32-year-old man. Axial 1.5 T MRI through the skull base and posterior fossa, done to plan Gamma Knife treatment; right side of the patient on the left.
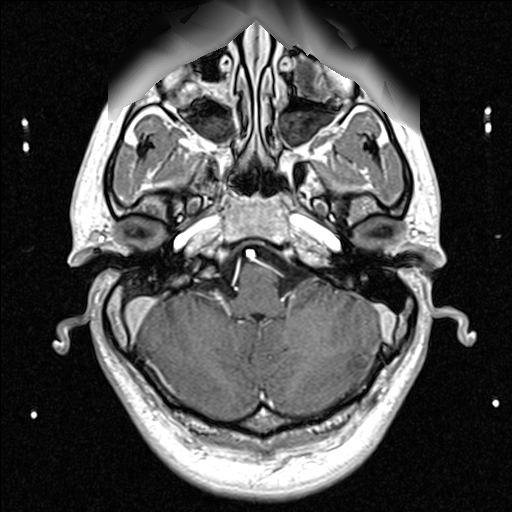
T1-weighted with contrast, slice 27 of 120 (counted upward, 1.5 mm apart).
Findings:
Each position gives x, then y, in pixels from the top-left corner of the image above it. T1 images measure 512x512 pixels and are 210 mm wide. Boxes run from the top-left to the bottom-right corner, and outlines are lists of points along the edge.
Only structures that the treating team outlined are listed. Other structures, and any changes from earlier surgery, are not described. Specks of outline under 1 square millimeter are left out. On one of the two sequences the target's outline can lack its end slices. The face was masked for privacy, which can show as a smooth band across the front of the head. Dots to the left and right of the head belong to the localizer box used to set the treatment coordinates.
Right acoustic neuroma (vestibular schwannoma): 2 parts, box {"x1": 202, "y1": 267, "x2": 213, "y2": 278}; box {"x1": 194, "y1": 266, "x2": 198, "y2": 271}. It enhances and is brighter than brain. This slice clips the lower edge of the tumor.
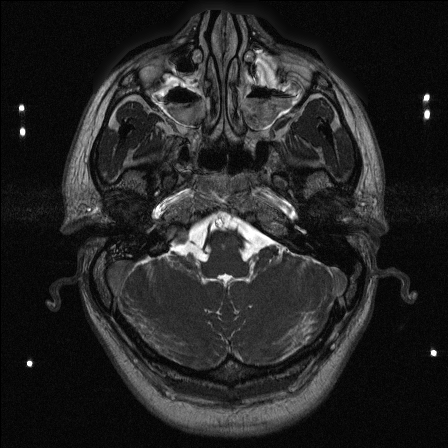
High-resolution T2-weighted (CISS), slice 16 of 80 (counted upward, 1.5 mm apart).
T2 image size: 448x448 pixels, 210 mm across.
Tumor: outline (188 236), (186 241), (183 244), (180 245), (174 242), (167 236), (169 233), (172 233), (174 230), (178 231), (180 230), (185 232). On this slice it is 9.6 mm along its longest axis and 7.1 mm across. It is darker than the cerebrospinal fluid.
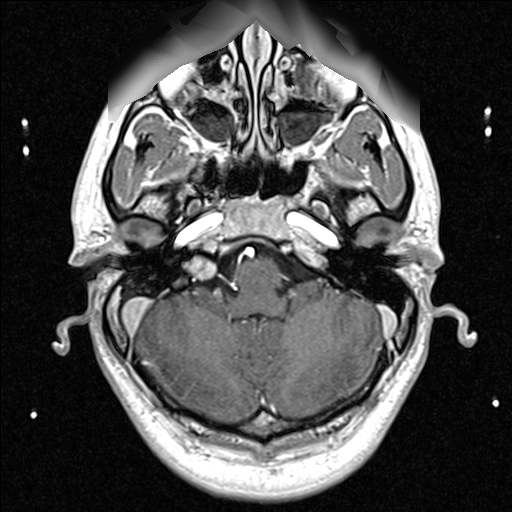
Nearly the same level, T1-weighted with contrast, slice 28/120.
Tumor: outline (211 278), (203 280), (198 279), (193 276), (194 275), (188 268), (184 268), (184 265), (186 262), (191 263), (195 257), (200 257), (210 261), (216 264), (217 267), (216 273). On this slice it is 14 mm along its longest axis and 9.8 mm across.
IMPRESSION:
These levels pass through the lower part of the tumor, which is 16 mm tall in all.